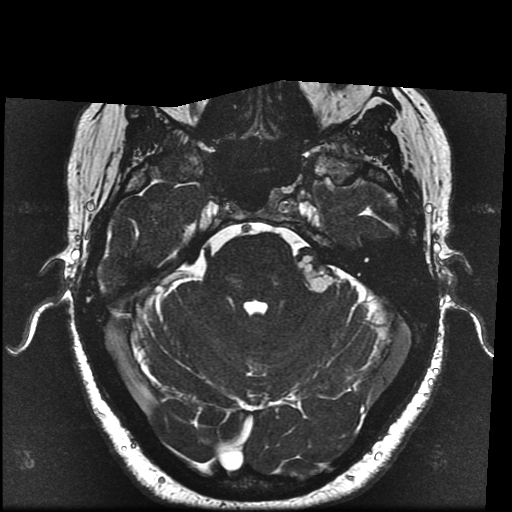
Axial 1.5 T MRI through the temporal bones and posterior fossa of a female patient; standard radiological display.
FIESTA, slice 38 of 64 (counted upward, 0.5 mm apart).
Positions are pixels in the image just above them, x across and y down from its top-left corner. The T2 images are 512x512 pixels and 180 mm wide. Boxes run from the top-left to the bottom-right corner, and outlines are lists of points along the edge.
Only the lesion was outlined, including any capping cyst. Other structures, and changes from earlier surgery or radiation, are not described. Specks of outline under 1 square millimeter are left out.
There is a left-sided acoustic neuroma (vestibular schwannoma), outline (x=301, y=248), (x=295, y=258), (x=295, y=266), (x=297, y=271), (x=301, y=274), (x=310, y=289), (x=313, y=291), (x=324, y=291), (x=335, y=280), (x=334, y=271), (x=332, y=268), (x=324, y=266), (x=318, y=260), (x=317, y=252), (x=313, y=248). Longest in-plane diameter 17 mm, perpendicular width 11 mm.
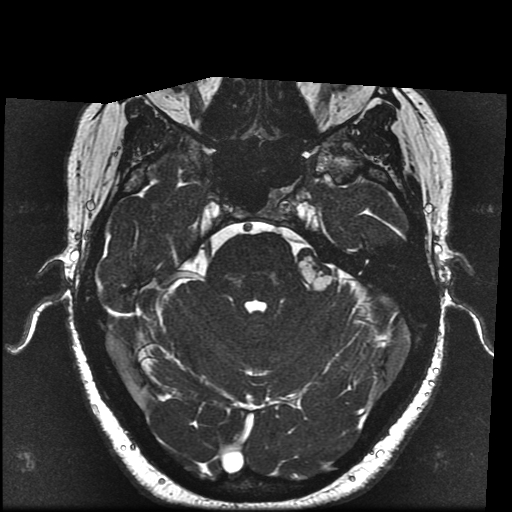
Slice 40 of 64.
The tumor on this image: outline (x=303, y=248), (x=299, y=251), (x=297, y=256), (x=297, y=272), (x=303, y=281), (x=308, y=284), (x=313, y=291), (x=325, y=291), (x=334, y=281), (x=333, y=270), (x=326, y=264), (x=320, y=262), (x=314, y=255), (x=311, y=248). Longest in-plane diameter 17 mm, perpendicular width 12 mm.
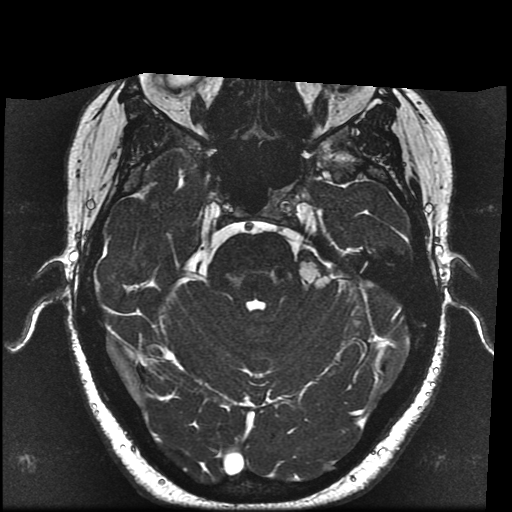
Slice 42 of 64.
The tumor on this image: outline (x=299, y=250), (x=297, y=254), (x=297, y=274), (x=299, y=278), (x=308, y=284), (x=313, y=290), (x=322, y=291), (x=332, y=283), (x=332, y=275), (x=330, y=274), (x=330, y=271), (x=311, y=250). Longest in-plane diameter 16 mm, perpendicular width 11 mm.
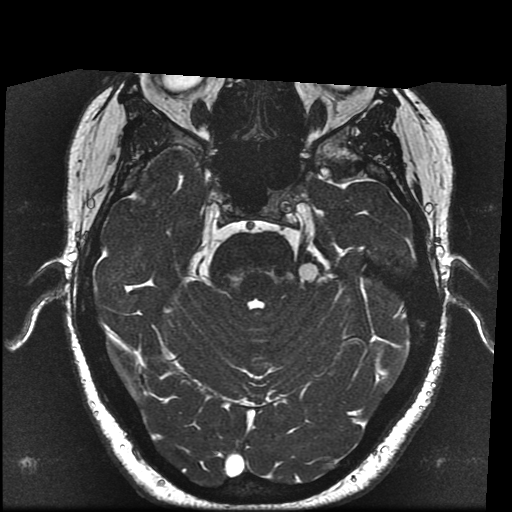
Slice 44 of 64.
The tumor on this image: outline (x=305, y=253), (x=305, y=255), (x=301, y=259), (x=301, y=262), (x=298, y=265), (x=298, y=274), (x=307, y=283), (x=322, y=284), (x=324, y=282), (x=324, y=277), (x=326, y=276), (x=326, y=269), (x=324, y=268), (x=322, y=263), (x=320, y=263), (x=317, y=260), (x=317, y=258), (x=311, y=254), (x=311, y=252). Longest in-plane diameter 12 mm, perpendicular width 9.4 mm.
These levels pass through the upper part of the tumor, which is 22 mm tall in all.